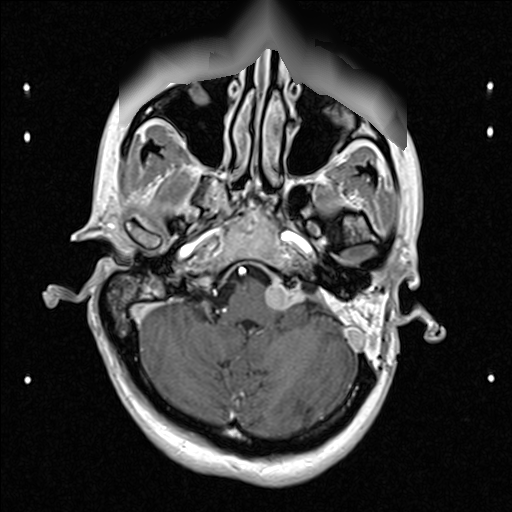
40-year-old woman. Axial 1.5 T MRI through the skull base and posterior fossa, done to plan Gamma Knife treatment; right side of the patient on the left.
Post-gadolinium T1-weighted image, slice 26/120 from the bottom; slice spacing 1.5 mm.
FINDINGS:
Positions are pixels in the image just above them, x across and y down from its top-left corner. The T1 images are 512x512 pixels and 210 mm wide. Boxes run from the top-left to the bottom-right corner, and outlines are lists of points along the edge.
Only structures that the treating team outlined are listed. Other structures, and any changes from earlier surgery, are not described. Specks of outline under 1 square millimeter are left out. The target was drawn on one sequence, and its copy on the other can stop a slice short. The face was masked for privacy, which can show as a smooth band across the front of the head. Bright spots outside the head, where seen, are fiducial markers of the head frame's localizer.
Left vestibular schwannoma: outline [302,302], [291,306], [284,310], [270,307], [266,301], [266,293], [270,287], [277,282], [283,284], [285,290], [290,292], [300,292], [304,295]. On this slice it is 16 mm along its longest axis and 12 mm across. The lesion enhances fairly homogeneously.
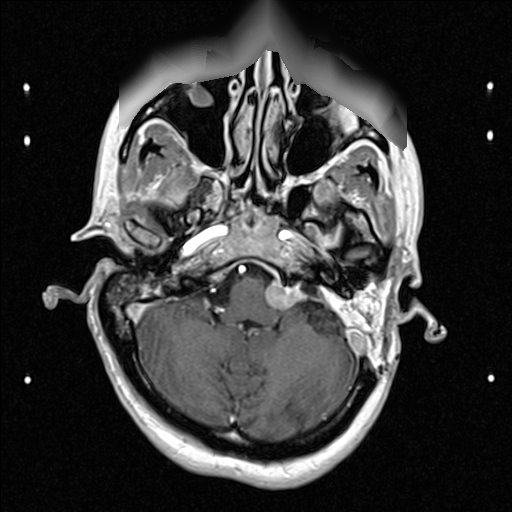
Post-gadolinium T1-weighted, one slice higher (27/120).
The tumor on this image: outline [265,293], [267,288], [273,282], [275,281], [286,289], [295,290], [304,294], [306,300], [296,303], [285,310], [275,309], [269,306], [267,301]. On this slice it is 17 mm along its longest axis and 11 mm across.
Summary:
The tumor is at its widest on T1 slice 27: 17 x 11 mm. Over all slices it is 18 mm tall, with a volume of 1.4 cm³.